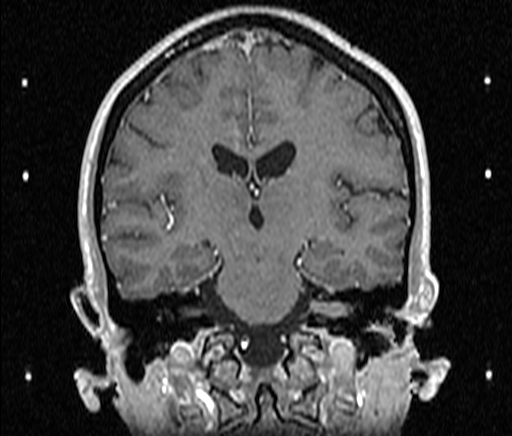
Coronal reformats of a 1.5 T MRI of the head in a 50-year-old female patient, acquired in the axial plane for Gamma Knife radiosurgery planning. The head is up and the patient's right is on the left of the image.
Coronal view, contrast-enhanced T1-weighted.
Findings:
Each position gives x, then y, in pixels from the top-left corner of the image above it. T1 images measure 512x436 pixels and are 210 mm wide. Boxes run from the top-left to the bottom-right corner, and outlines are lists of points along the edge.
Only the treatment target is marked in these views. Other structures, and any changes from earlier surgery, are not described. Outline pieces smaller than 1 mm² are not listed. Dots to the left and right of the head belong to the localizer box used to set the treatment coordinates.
On the patient's left side there is an acoustic neuroma (vestibular schwannoma): box x1=310, y1=300, x2=346, y2=317. It measures 15 mm from side to side and 7 mm from top to bottom in this plane.
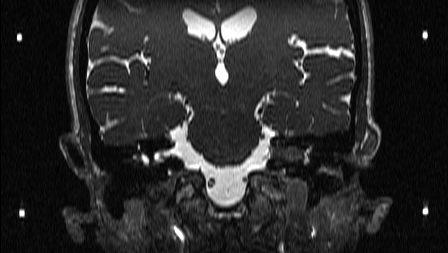
High-resolution T2-weighted (CISS), same coronal plane.
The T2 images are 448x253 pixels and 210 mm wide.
The tumor on this image: box x1=269, y1=146, x2=300, y2=161. It measures 15 mm from side to side and 7 mm from top to bottom in this plane. It is darker than the cerebrospinal fluid.
IMPRESSION:
From the outlines on all axial T1 slices, the tumor spans 15 mm from side to side, 11 mm from front to back and 7.5 mm from bottom to top; its volume is 0.44 cm³.